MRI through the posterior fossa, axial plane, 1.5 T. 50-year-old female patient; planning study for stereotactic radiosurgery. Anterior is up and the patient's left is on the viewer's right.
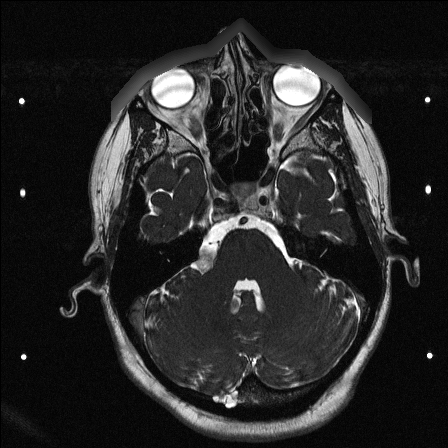
Slice 36 of 80, high-resolution T2-weighted (CISS) (1.5 mm spacing, numbered from below).
FINDINGS:
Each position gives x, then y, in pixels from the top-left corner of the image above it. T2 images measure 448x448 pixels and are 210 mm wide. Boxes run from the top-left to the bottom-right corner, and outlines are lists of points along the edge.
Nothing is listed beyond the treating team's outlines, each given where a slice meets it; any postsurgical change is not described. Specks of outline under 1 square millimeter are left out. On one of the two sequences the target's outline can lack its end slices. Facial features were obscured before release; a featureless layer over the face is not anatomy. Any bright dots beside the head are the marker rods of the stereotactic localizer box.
There is a right-sided vestibular schwannoma, outline (209, 249), (216, 254), (213, 265), (209, 271), (202, 272), (198, 268), (196, 263), (200, 250), (201, 248). On this slice it is 11 mm along its longest axis and 9.2 mm across. Its signal is lower than that of CSF on this sequence.
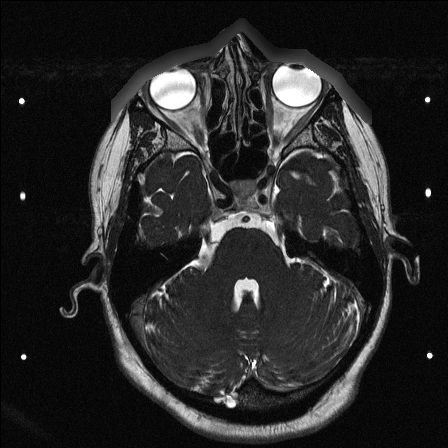
Slice 37 of 80, high-resolution T2-weighted (CISS).
Tumor: outline (209, 256), (210, 258), (211, 264), (208, 268), (202, 267), (200, 265), (201, 258), (205, 255). On this slice it is 6.3 mm along its longest axis and 5.5 mm across.
Summary:
These levels pass through the upper part of a right vestibular schwannoma that spans 12 mm from bottom to top.